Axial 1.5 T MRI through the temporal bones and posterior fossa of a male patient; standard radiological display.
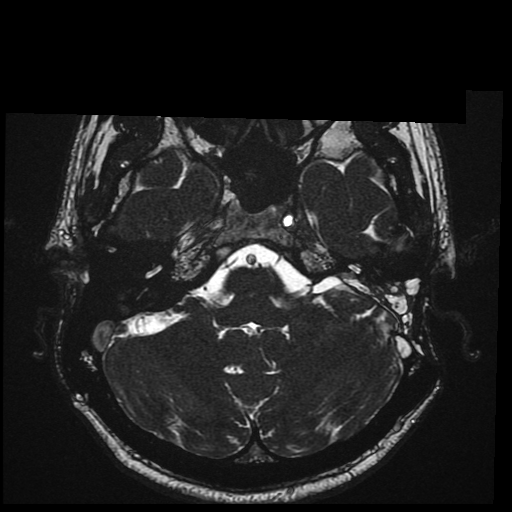
High-resolution T2-weighted (FIESTA) image, slice 33/64 from the bottom; slice spacing 0.5 mm.
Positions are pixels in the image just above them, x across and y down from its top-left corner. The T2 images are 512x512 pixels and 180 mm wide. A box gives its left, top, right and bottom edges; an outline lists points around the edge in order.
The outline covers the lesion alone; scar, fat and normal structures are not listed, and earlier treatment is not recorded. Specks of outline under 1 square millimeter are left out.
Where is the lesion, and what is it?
There is a left-sided vestibular schwannoma, box {"x1": 313, "y1": 276, "x2": 325, "y2": 284}. On this slice it is 5 mm along its longest axis and 2.1 mm across. This is the lowest slice with a tumor outline.
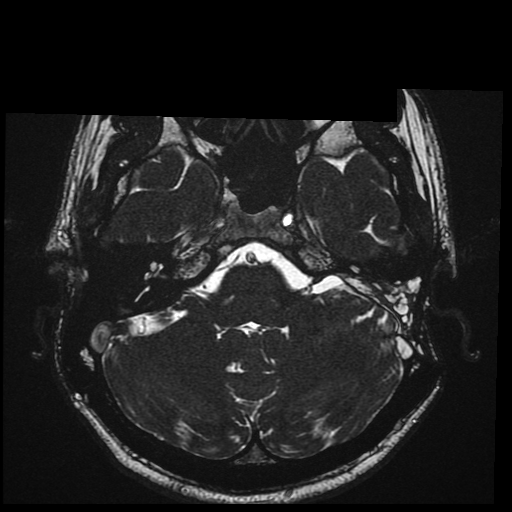
1 mm higher: slice 35/64.
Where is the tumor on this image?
Tumor: box {"x1": 314, "y1": 276, "x2": 324, "y2": 284}. On this slice it is 4.4 mm along its longest axis and 2.4 mm across.
These levels pass through the lower part of a left vestibular schwannoma that spans 4 mm from bottom to top.